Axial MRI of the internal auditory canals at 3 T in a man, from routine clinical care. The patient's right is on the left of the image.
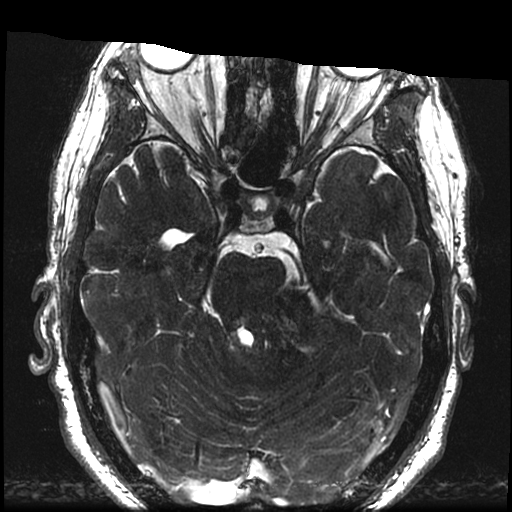
Heavily T2-weighted 3D FIESTA image, slice 62/72 from the bottom; slice spacing 0.5 mm.
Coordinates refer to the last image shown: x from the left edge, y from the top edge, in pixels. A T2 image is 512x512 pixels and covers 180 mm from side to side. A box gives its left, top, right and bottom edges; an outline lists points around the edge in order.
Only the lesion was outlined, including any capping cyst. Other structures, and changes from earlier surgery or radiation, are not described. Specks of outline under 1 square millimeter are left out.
Left vestibular schwannoma (acoustic neuroma): outline (289, 287), (276, 299), (277, 317), (280, 325), (287, 335), (296, 339), (299, 343), (306, 346), (316, 344), (320, 336), (320, 321), (316, 317), (314, 307), (306, 297), (306, 294), (299, 288). On this slice it is 22 mm along its longest axis and 14 mm across. Its signal is lower than that of CSF on this sequence.
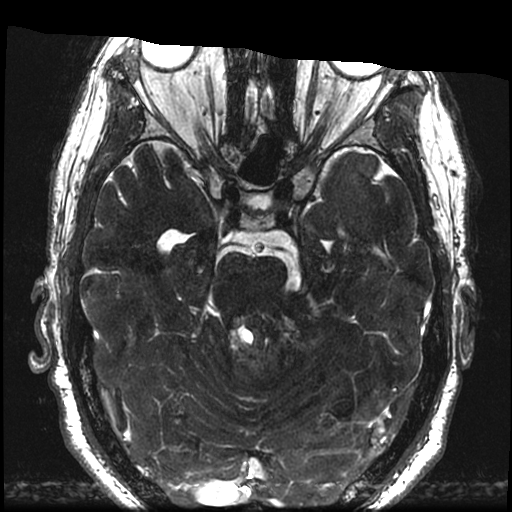
Slice 64 of 72, 1 mm higher.
The tumor on this image: outline (285, 293), (284, 307), (286, 308), (286, 312), (290, 318), (290, 322), (303, 338), (312, 337), (315, 333), (315, 324), (312, 318), (313, 310), (307, 302), (306, 297), (296, 293). On this slice it is 18 mm along its longest axis and 9.3 mm across.
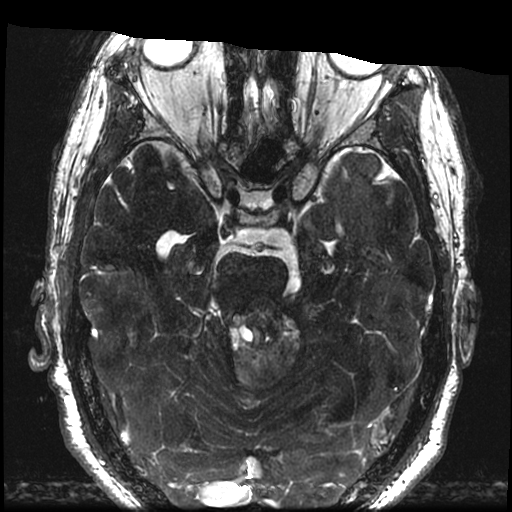
Slice 66 of 72, 1 mm higher.
The tumor on this image: outline (290, 304), (288, 306), (288, 315), (291, 318), (293, 318), (296, 321), (296, 323), (299, 323), (301, 326), (309, 326), (309, 318), (307, 317), (304, 308), (300, 304). On this slice it is 10 mm along its longest axis and 5.8 mm across. It is darker than the cerebrospinal fluid. This is the highest slice with a tumor outline.
These levels pass through the upper part of a left vestibular schwannoma (acoustic neuroma) that spans 28 mm from bottom to top.